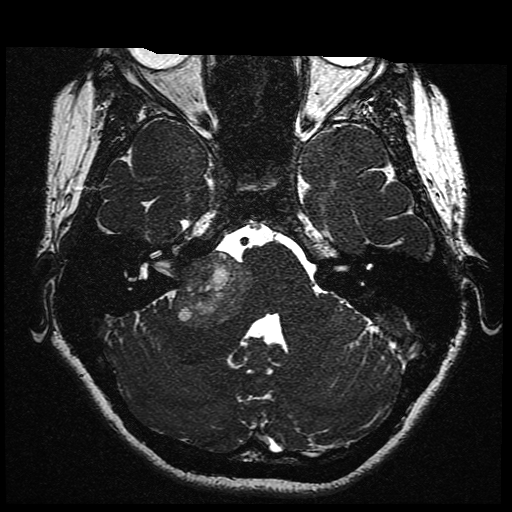
Axial 1.5 T MRI through the temporal bones and posterior fossa of a female patient; standard radiological display.
Slice 55 of 96, high-resolution T2-weighted (FIESTA) (0.4 mm spacing, numbered from below).
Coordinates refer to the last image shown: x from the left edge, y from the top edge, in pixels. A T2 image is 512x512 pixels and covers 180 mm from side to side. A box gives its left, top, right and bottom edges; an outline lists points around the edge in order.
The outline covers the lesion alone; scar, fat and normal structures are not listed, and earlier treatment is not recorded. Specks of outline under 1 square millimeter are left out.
Right vestibular schwannoma: outline (226 251), (212 251), (195 261), (172 264), (173 276), (181 283), (173 302), (173 311), (187 328), (208 329), (225 323), (243 307), (251 285), (251 271). Longest in-plane diameter 31 mm, perpendicular width 28 mm. It is darker than the cerebrospinal fluid.
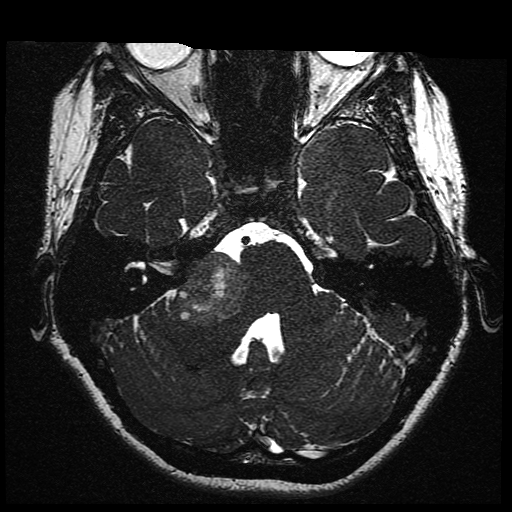
Slice 58 of 96, 1.2 mm higher.
Tumor: outline (227 253), (209 252), (198 260), (174 260), (174 278), (185 280), (169 302), (171 316), (178 324), (214 327), (239 312), (247 294), (247 274). Longest in-plane diameter 31 mm, perpendicular width 28 mm. Compared with the bright fluid it appears gray.
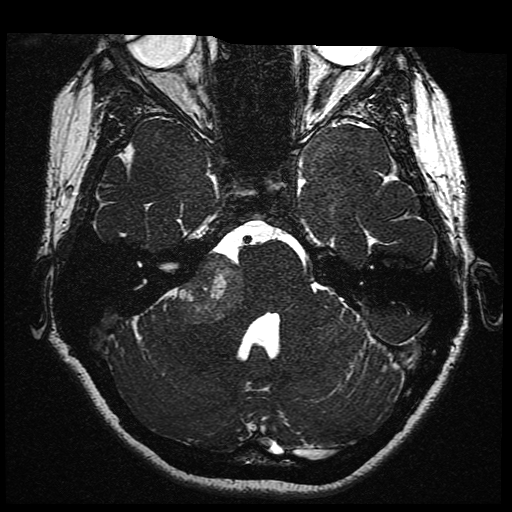
Slice 61 of 96, 1.2 mm higher.
Tumor: outline (226 255), (209 253), (203 256), (196 275), (178 287), (178 308), (185 323), (215 323), (229 318), (240 309), (244 294), (243 271). Longest in-plane diameter 28 mm, perpendicular width 23 mm. Compared with the bright fluid it appears gray.
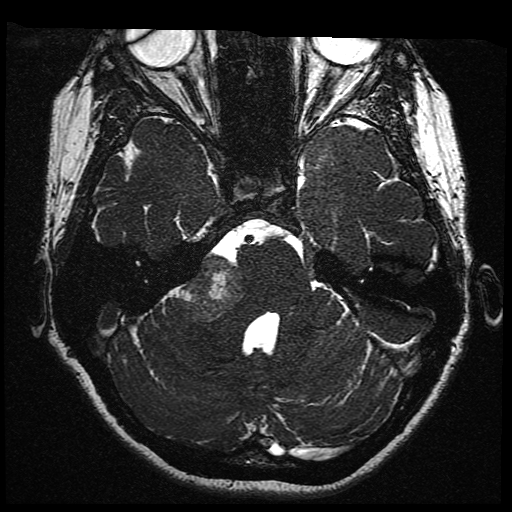
Slice 64 of 96, 1.2 mm higher.
Tumor: outline (222 256), (205 256), (196 273), (185 281), (179 290), (181 312), (193 320), (213 322), (228 313), (243 297), (244 275), (229 259). Longest in-plane diameter 26 mm, perpendicular width 22 mm. Compared with the bright fluid it appears gray.
These levels pass through the upper part of a right vestibular schwannoma that spans 33 mm from bottom to top.